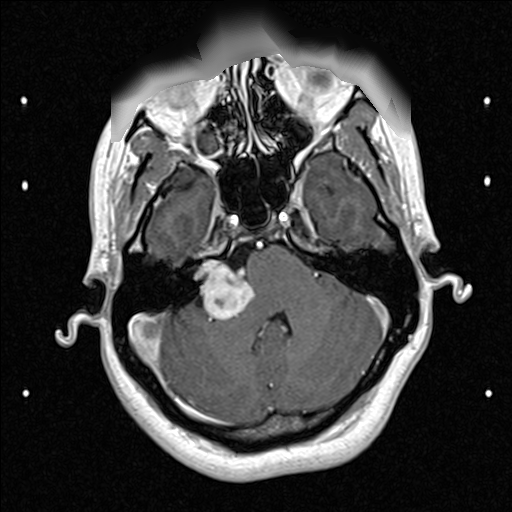
34-year-old female patient. Axial 1.5 T MRI through the skull base and posterior fossa, done to plan Gamma Knife treatment; right side of the patient on the left.
Contrast-enhanced T1-weighted 3D gradient-echo, slice 44 of 120 (counted upward, 1.5 mm apart).
FINDINGS:
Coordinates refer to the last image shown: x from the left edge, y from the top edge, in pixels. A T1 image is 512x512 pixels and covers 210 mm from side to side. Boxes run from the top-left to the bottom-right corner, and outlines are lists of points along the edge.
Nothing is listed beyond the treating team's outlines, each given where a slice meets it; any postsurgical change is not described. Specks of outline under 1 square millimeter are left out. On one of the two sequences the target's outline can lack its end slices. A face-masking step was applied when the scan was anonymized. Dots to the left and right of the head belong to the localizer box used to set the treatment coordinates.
Right acoustic neuroma (vestibular schwannoma): outline (209,260), (219,261), (234,271), (243,269), (245,272), (242,276), (255,294), (243,311), (227,320), (220,320), (209,315), (204,306), (204,295), (201,294), (201,282), (195,279), (203,264). On this slice it is 26 mm along its longest axis and 23 mm across. It is bright after contrast.
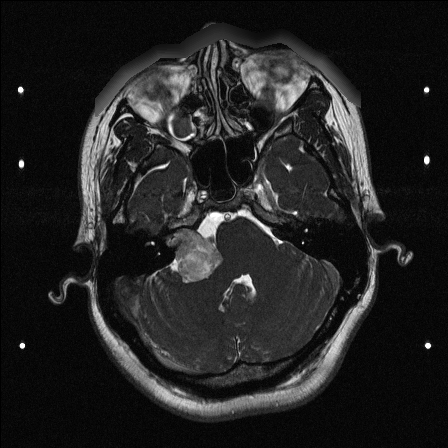
The matching heavily T2-weighted 3D CISS slice (26 of 80).
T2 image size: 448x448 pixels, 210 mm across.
The tumor on this image: outline (223,261), (213,273), (197,282), (183,277), (179,272), (178,260), (176,259), (176,248), (171,246), (171,242), (178,232), (183,229), (192,230), (205,239), (213,237), (214,240), (212,243), (221,253). On this slice it is 26 mm along its longest axis and 23 mm across. It is darker than the cerebrospinal fluid.
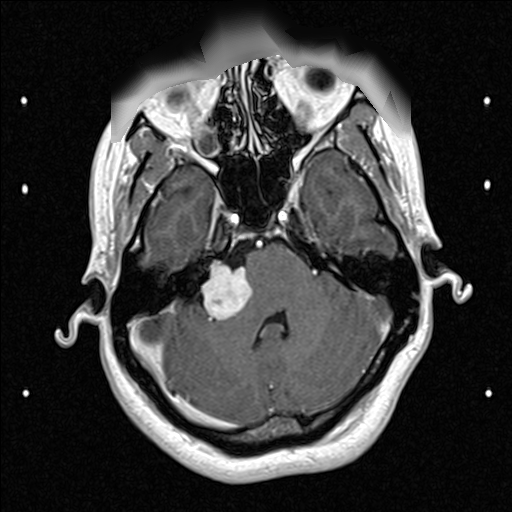
Contrast-enhanced T1-weighted 3D gradient-echo, one slice higher (45/120).
The tumor on this image: outline (224,320), (218,320), (210,316), (204,305), (202,286), (210,278), (211,265), (215,261), (236,270), (240,267), (244,267), (253,291), (243,308), (234,316). On this slice it is 24 mm along its longest axis and 21 mm across. It enhances strongly and fairly evenly.
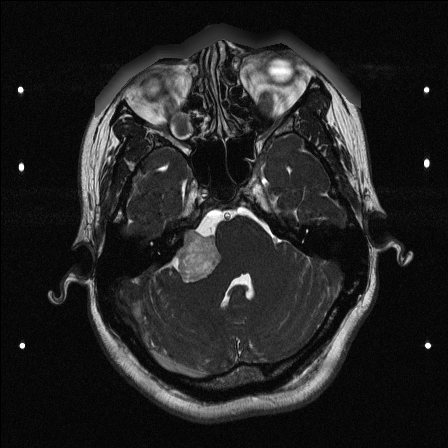
The matching heavily T2-weighted 3D CISS slice (27 of 80).
The tumor on this image: outline (197,281), (190,282), (184,278), (179,268), (177,252), (184,245), (184,235), (188,230), (207,238), (210,235), (213,236), (216,245), (221,256), (213,271). On this slice it is 25 mm along its longest axis and 21 mm across. It is darker than the cerebrospinal fluid.
IMPRESSION:
These levels pass through the middle part of the tumor, which is 28 mm tall in all.